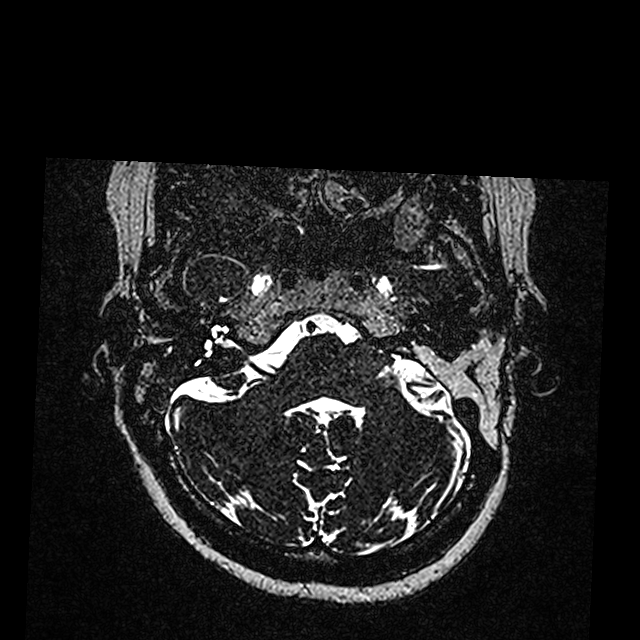
Routine MRI of the internal auditory meatuses and cerebellopontine angles, axial plane, 1.5 T, female patient. The patient's left is on the viewer's right.
Heavily T2-weighted image, slice 33/72 from the bottom; slice spacing 0.6 mm.
FINDINGS:
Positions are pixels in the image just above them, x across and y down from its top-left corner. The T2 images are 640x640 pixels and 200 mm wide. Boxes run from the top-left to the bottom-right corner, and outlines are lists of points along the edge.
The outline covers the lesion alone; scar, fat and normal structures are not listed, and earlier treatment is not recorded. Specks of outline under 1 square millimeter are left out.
Vestibular schwannoma (acoustic neuroma) on the left, box {"x1": 344, "y1": 341, "x2": 389, "y2": 376}. It measures 14 x 11 mm on this slice (longest diameter and the width at right angles to it). Compared with the bright fluid it appears gray.
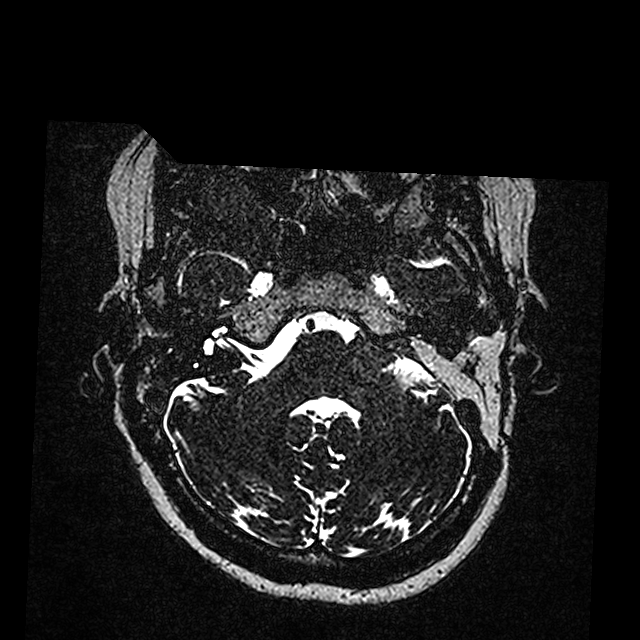
Slice 35 of 72, 1.2 mm higher.
The tumor on this image: box {"x1": 349, "y1": 333, "x2": 394, "y2": 376}. It measures 14 x 13 mm on this slice (longest diameter and the width at right angles to it).
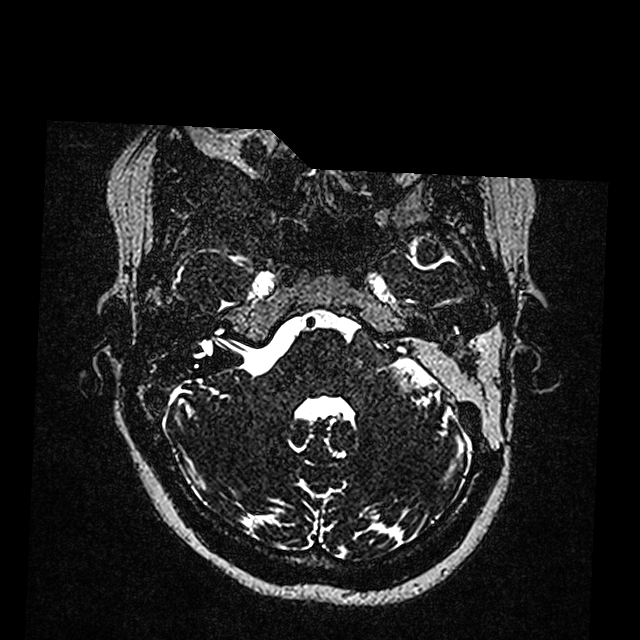
Slice 37 of 72, 1.2 mm higher.
The tumor on this image: outline (348 349), (348 351), (359 357), (364 362), (365 369), (368 371), (372 371), (385 366), (394 359), (394 354), (392 351), (385 351), (379 348), (370 335), (364 330), (357 332), (353 338), (352 344). It measures 15 x 12 mm on this slice (longest diameter and the width at right angles to it). It is darker than the cerebrospinal fluid.
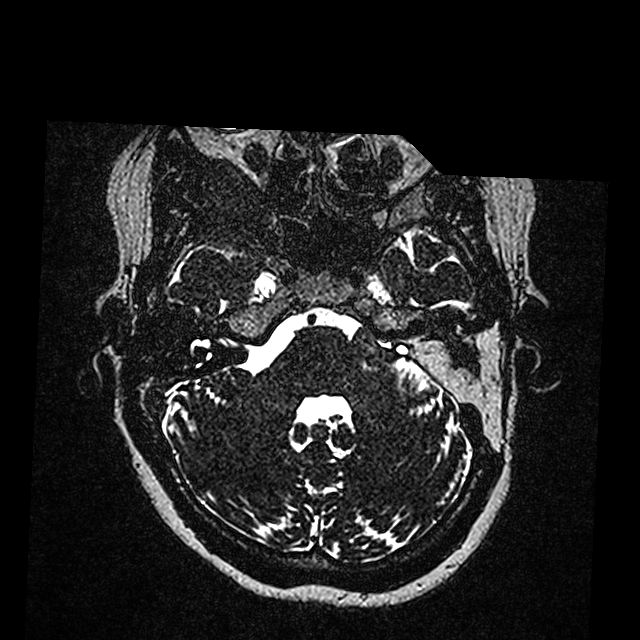
Slice 39 of 72, 1.2 mm higher.
The tumor on this image: box {"x1": 350, "y1": 329, "x2": 398, "y2": 369}. It measures 16 x 9.2 mm on this slice (longest diameter and the width at right angles to it).
Summary:
These levels pass through the middle part of the tumor, which is 19 mm tall in all.